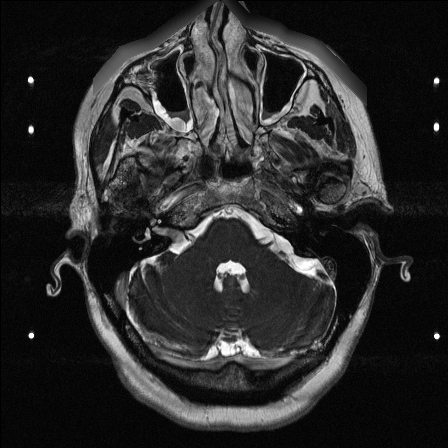
58-year-old woman. Axial 1.5 T MRI through the skull base and posterior fossa, done to plan Gamma Knife treatment; right side of the patient on the left.
High-resolution T2-weighted (CISS), slice 26 of 80 (counted upward, 1.5 mm apart).
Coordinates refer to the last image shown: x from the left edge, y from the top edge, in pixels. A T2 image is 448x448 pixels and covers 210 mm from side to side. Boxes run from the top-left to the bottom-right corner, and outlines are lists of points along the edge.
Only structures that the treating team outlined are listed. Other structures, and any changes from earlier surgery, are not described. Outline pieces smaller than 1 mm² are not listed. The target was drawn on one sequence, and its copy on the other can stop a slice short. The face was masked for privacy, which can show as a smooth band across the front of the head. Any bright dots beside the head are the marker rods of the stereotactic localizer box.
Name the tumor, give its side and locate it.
On the patient's right side there is a vestibular schwannoma: outline (183,239), (180,243), (176,243), (168,234), (169,231), (174,230), (181,233), (183,235). It measures 7.8 x 5.2 mm on this slice (longest diameter and the width at right angles to it). It is darker than the cerebrospinal fluid.
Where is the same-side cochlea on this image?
Cochlea on the right, 2 parts, box (x1=151 y1=219 x2=156 y2=225); box (x1=158 y1=219 x2=162 y2=224).
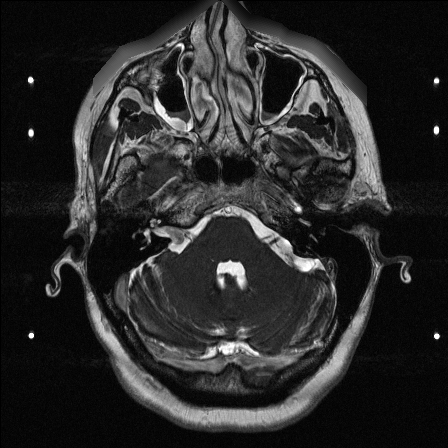
High-resolution T2-weighted (CISS), one slice higher (27/80).
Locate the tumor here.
Tumor: outline (183,242), (179,244), (174,243), (166,233), (165,228), (168,227), (173,227), (183,231), (184,236). It measures 10 x 6.9 mm on this slice (longest diameter and the width at right angles to it).
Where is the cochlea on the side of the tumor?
Cochlea on the right, 2 parts, box (x1=150 y1=219 x2=156 y2=227); box (x1=157 y1=220 x2=161 y2=224).
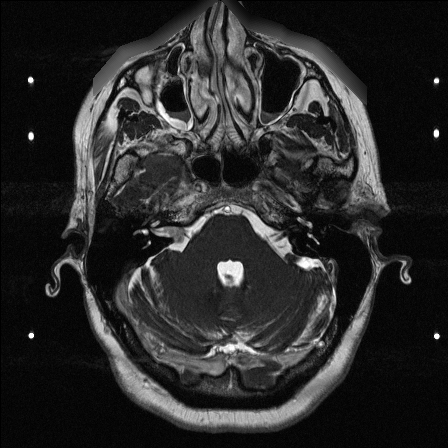
High-resolution T2-weighted (CISS), one slice higher (28/80).
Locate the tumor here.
Tumor: outline (182,242), (176,242), (173,238), (164,232), (163,229), (166,227), (169,227), (180,229), (184,234). It measures 11 x 6.6 mm on this slice (longest diameter and the width at right angles to it).
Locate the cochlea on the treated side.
Cochlea on the right, box (x1=151 y1=221 x2=160 y2=227).
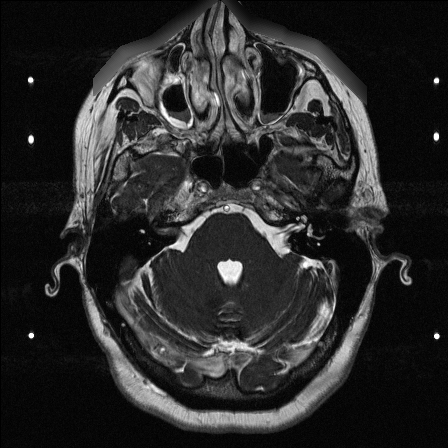
High-resolution T2-weighted (CISS), one slice higher (29/80).
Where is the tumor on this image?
Tumor: box (x1=168 y1=229 x2=182 y2=240). It measures 7.7 x 4.6 mm on this slice (longest diameter and the width at right angles to it).
These levels pass through most of a right vestibular schwannoma that spans 7.5 mm from bottom to top.
At their closest over all slices, the outlines of the tumor and the cochlea are 3.2 mm apart.